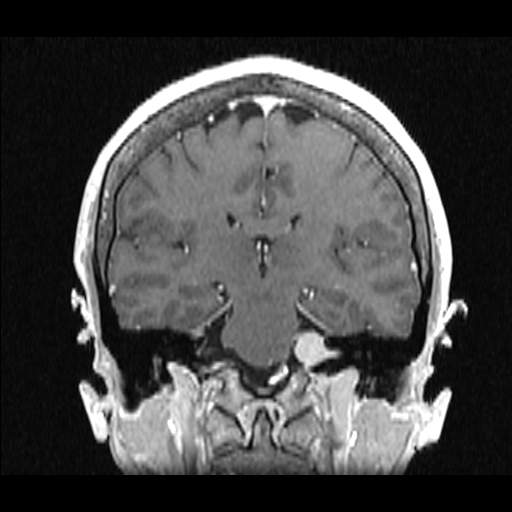
Coronal MRI of the internal auditory canals at 1.5 T in a woman, from routine clinical care. The patient's right is on the left of the image. These are multiplanar reformats.
Slice 28 of 50, post-gadolinium T1-weighted (1 mm spacing, numbered from anterior to posterior).
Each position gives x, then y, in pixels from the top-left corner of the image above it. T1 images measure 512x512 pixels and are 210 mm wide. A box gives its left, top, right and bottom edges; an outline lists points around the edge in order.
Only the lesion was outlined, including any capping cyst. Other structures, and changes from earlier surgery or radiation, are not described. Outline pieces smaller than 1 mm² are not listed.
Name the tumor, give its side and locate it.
Left vestibular schwannoma: box (x1=292 y1=331 x2=342 y2=369). On this slice it is 22 mm along its longest axis and 16 mm across. The lesion enhances fairly homogeneously.
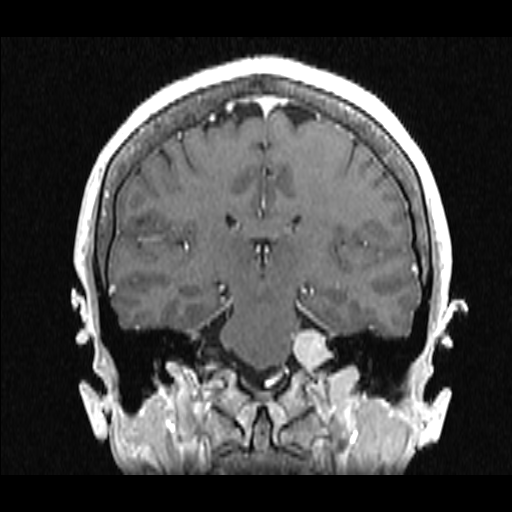
Slice 29 of 50, 1 mm further back.
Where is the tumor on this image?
Tumor: box (x1=290 y1=330 x2=336 y2=369). On this slice it is 20 mm along its longest axis and 16 mm across. It enhances strongly and fairly evenly.
These levels pass through the front part of a left vestibular schwannoma that spans 18 mm from front to back.